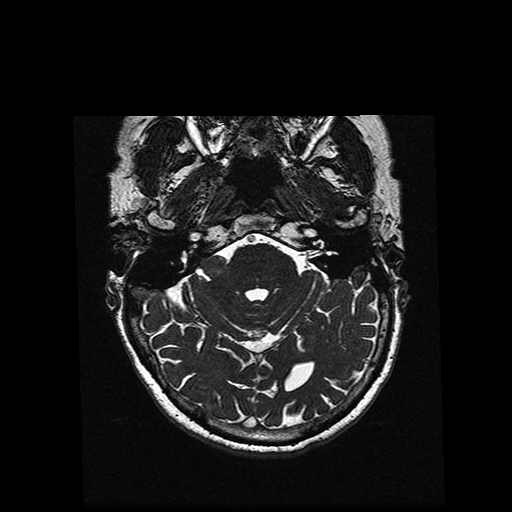
Axial 1.5 T MRI through the temporal bones and posterior fossa of a female patient; standard radiological display.
FIESTA image, slice 71/144 from the bottom; slice spacing 0.4 mm.
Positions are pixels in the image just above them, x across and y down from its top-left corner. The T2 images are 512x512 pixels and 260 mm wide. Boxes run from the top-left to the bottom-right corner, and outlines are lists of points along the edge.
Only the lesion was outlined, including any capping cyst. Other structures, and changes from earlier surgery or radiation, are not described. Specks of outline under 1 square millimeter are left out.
On the patient's right side there is a vestibular schwannoma: box x1=200, y1=256, x2=229, y2=280. On this slice it is 15 mm along its longest axis and 13 mm across. It is darker than the cerebrospinal fluid.
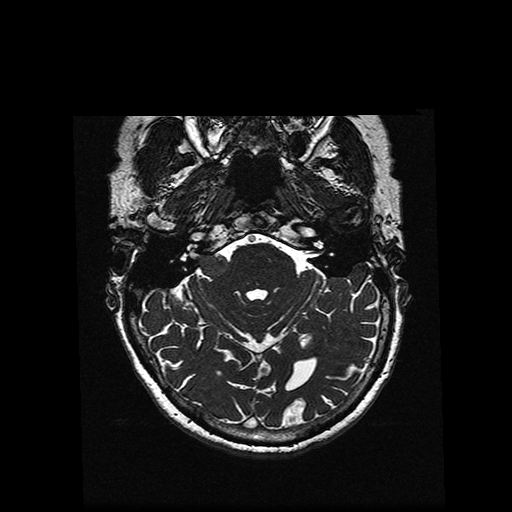
Slice 74 of 144.
Schwannoma, box x1=196, y1=253, x2=230, y2=279. On this slice it is 18 mm along its longest axis and 14 mm across.
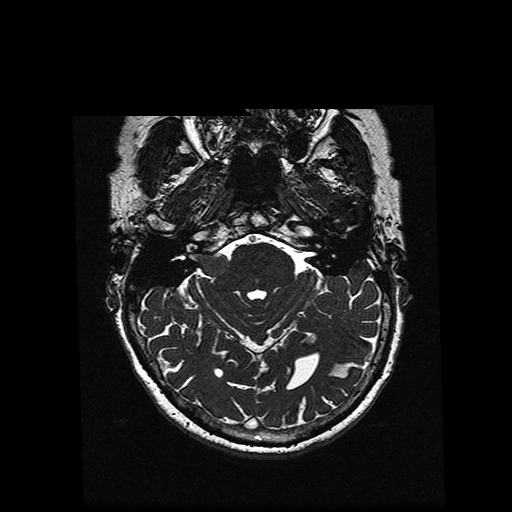
Slice 77 of 144.
Schwannoma, box x1=195, y1=254, x2=230, y2=277. On this slice it is 19 mm along its longest axis and 14 mm across. Compared with the bright fluid it appears gray.
These levels pass through the middle part of a right vestibular schwannoma that spans 14 mm from bottom to top.